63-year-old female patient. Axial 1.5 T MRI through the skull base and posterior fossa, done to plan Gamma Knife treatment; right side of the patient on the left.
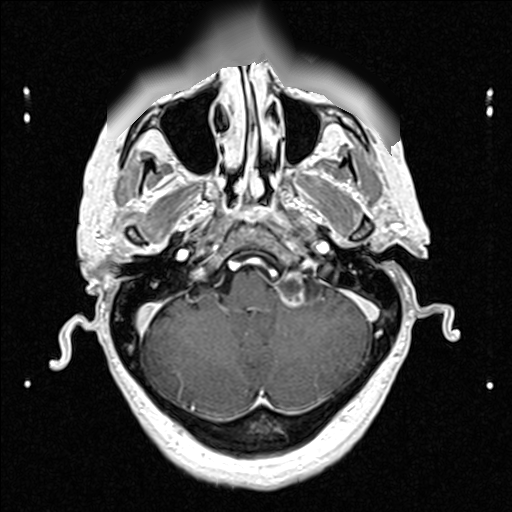
Contrast-enhanced T1-weighted image, slice 36/120 from the bottom; slice spacing 1.5 mm.
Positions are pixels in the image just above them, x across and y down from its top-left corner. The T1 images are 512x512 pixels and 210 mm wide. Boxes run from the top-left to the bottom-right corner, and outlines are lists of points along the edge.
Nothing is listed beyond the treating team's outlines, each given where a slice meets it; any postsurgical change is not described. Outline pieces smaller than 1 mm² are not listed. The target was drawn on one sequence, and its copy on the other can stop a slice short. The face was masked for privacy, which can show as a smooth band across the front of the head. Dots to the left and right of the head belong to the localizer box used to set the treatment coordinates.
There is a left-sided vestibular schwannoma (acoustic neuroma), box {"x1": 274, "y1": 271, "x2": 323, "y2": 308}. It measures 20 x 15 mm on this slice (longest diameter and the width at right angles to it). A large part of the lesion stays dark after contrast.
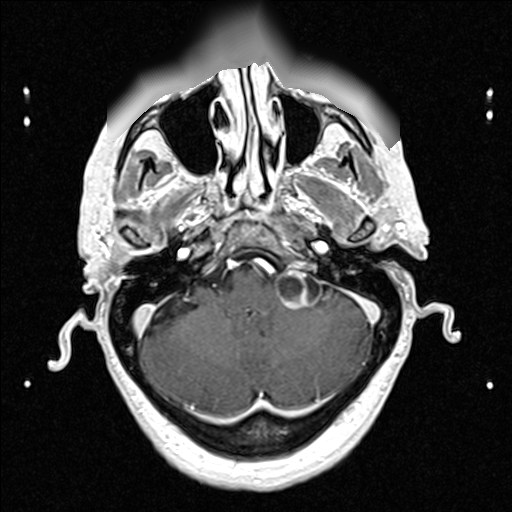
Slice 37 of 120, contrast-enhanced T1-weighted.
Schwannoma, box {"x1": 275, "y1": 269, "x2": 328, "y2": 311}. It measures 24 x 16 mm on this slice (longest diameter and the width at right angles to it).
These levels pass through the lower part of the tumor, which is 28 mm tall in all.